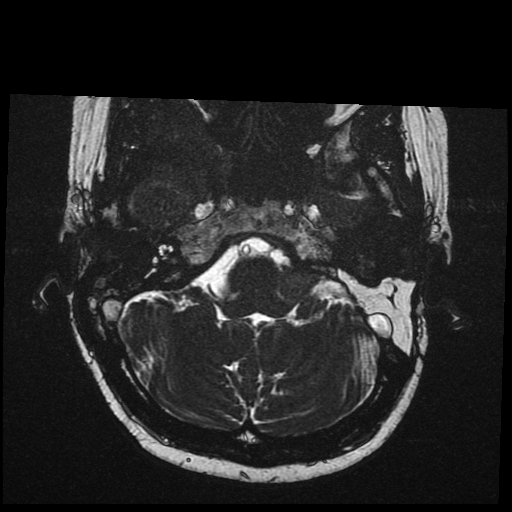
Axial MRI of the internal auditory canals at 1.5 T in a female patient, from routine clinical care. The patient's right is on the left of the image.
Slice 27 of 64, FIESTA (0.5 mm spacing, numbered from below).
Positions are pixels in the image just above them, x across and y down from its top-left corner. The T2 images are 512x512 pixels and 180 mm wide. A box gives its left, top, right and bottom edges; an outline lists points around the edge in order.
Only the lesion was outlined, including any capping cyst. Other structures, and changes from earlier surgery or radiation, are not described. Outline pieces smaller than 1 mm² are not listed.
Left acoustic neuroma (vestibular schwannoma): box {"left": 279, "top": 266, "right": 319, "bottom": 303}. On this slice it is 16 mm along its longest axis and 12 mm across. Its signal is lower than that of CSF on this sequence.
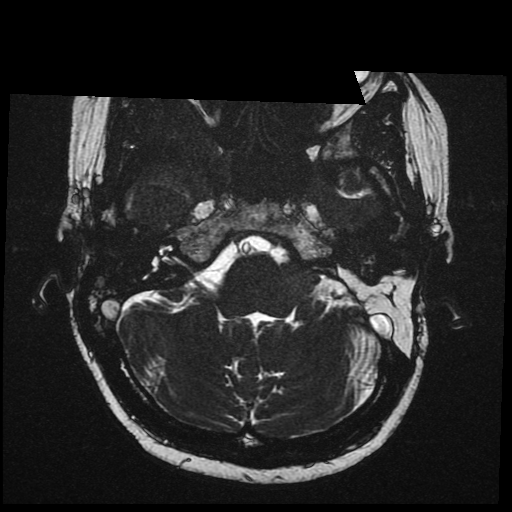
Slice 29 of 64, 1 mm higher.
Schwannoma, box {"left": 276, "top": 263, "right": 319, "bottom": 305}. On this slice it is 16 mm along its longest axis and 16 mm across.
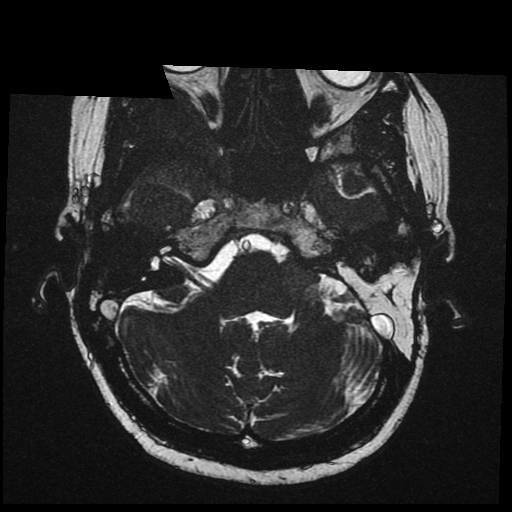
Slice 31 of 64, 1 mm higher.
Schwannoma, box {"left": 280, "top": 254, "right": 318, "bottom": 289}. On this slice it is 15 mm along its longest axis and 12 mm across. Its signal is lower than that of CSF on this sequence.
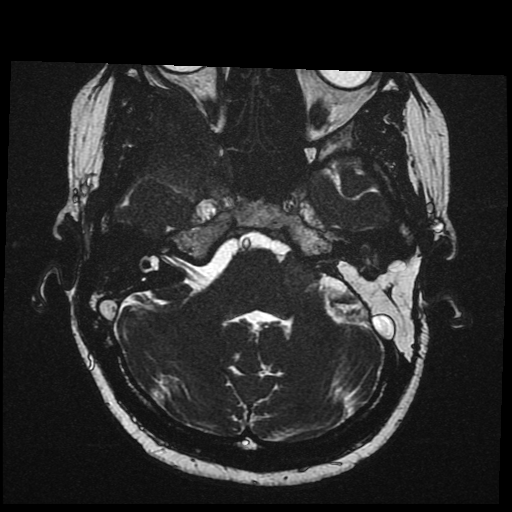
Slice 33 of 64, 1 mm higher.
Schwannoma, box {"left": 282, "top": 252, "right": 316, "bottom": 288}. On this slice it is 14 mm along its longest axis and 10 mm across. It is darker than the cerebrospinal fluid.
These levels pass through the lower part of the tumor, which is 18 mm tall in all.